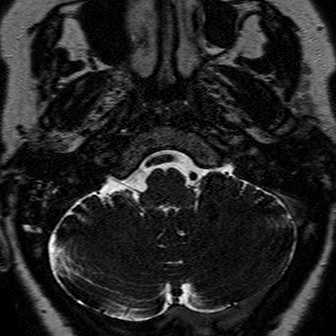
Axial 1.5 T MRI through the temporal bones and posterior fossa of a woman; standard radiological display.
Slice 3 of 40, T2-weighted 3D DRIVE (0.7 mm spacing, numbered from below).
FINDINGS:
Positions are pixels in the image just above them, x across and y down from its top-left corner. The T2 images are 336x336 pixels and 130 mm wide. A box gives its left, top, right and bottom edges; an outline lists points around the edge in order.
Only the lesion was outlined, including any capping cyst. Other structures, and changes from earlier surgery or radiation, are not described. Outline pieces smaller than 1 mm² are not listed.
Left vestibular schwannoma: box {"x1": 209, "y1": 173, "x2": 240, "y2": 192}. Longest in-plane diameter 13 mm, perpendicular width 5.7 mm. Its signal is lower than that of CSF on this sequence. This is the lowest slice with a tumor outline.
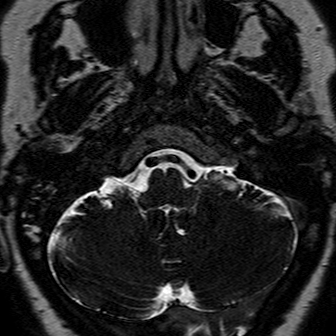
Slice 5 of 40.
Tumor: box {"x1": 207, "y1": 170, "x2": 242, "y2": 194}. Longest in-plane diameter 15 mm, perpendicular width 6.9 mm.
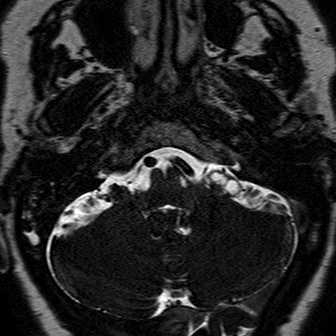
Slice 7 of 40.
Tumor: box {"x1": 208, "y1": 170, "x2": 242, "y2": 196}. Longest in-plane diameter 15 mm, perpendicular width 7.6 mm.
IMPRESSION:
These levels pass through the lower part of a left vestibular schwannoma that spans 20 mm from bottom to top.